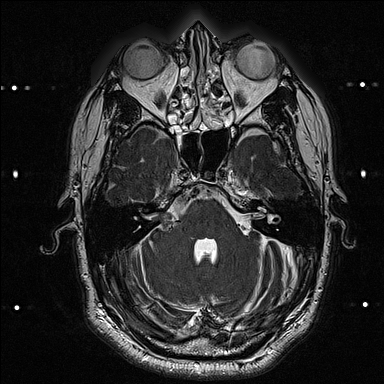
Stereotactic planning MRI (1.5 T), axial, 51-year-old male patient. Standard radiological display.
T2-weighted 3D turbo spin-echo, slice 17 of 40 (counted upward, 1.5 mm apart).
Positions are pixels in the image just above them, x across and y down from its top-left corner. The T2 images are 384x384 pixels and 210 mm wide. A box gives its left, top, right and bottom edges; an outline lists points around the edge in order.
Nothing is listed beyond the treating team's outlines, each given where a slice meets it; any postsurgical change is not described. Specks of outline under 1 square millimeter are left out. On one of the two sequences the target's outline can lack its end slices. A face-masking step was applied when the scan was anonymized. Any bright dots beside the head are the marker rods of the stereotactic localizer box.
Right vestibular schwannoma (acoustic neuroma): box [151, 212, 174, 230]. It measures 12 x 9.9 mm on this slice (longest diameter and the width at right angles to it). Its signal is lower than that of CSF on this sequence.
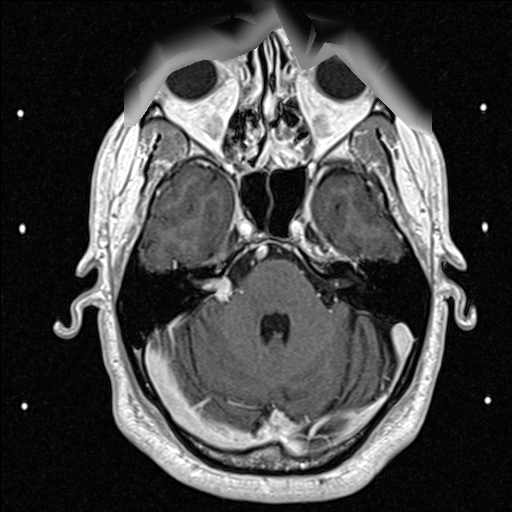
Nearly the same level, T1-weighted with contrast, slice 43/120.
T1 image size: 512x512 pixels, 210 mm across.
Tumor: box [203, 278, 233, 302]. It measures 12 x 9.9 mm on this slice (longest diameter and the width at right angles to it). The lesion enhances fairly homogeneously.
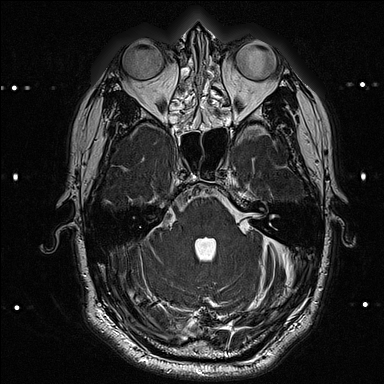
T2-weighted 3D turbo spin-echo, one slice higher (18/40).
Tumor: box [162, 212, 171, 224]. It measures 6.5 x 4.7 mm on this slice (longest diameter and the width at right angles to it).
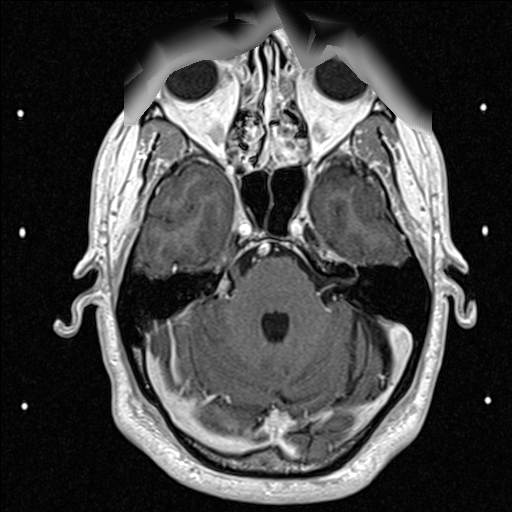
Nearly the same level, T1-weighted with contrast, slice 44/120.
Tumor: box [218, 279, 229, 294]. It measures 6.4 x 4.2 mm on this slice (longest diameter and the width at right angles to it). It is bright after contrast. This slice clips the upper edge of the tumor.
These levels pass through the upper part of the tumor, which is 9 mm tall in all.